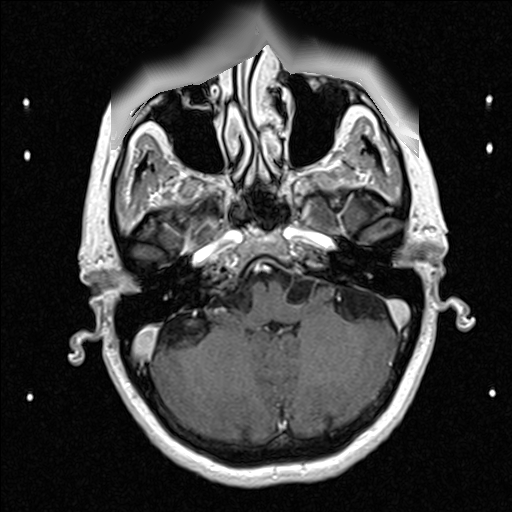
MRI through the posterior fossa, axial plane, 1.5 T. 65-year-old female patient; planning study for stereotactic radiosurgery. Anterior is up and the patient's left is on the viewer's right.
Post-gadolinium T1-weighted, slice 36 of 120 (counted upward, 1.5 mm apart).
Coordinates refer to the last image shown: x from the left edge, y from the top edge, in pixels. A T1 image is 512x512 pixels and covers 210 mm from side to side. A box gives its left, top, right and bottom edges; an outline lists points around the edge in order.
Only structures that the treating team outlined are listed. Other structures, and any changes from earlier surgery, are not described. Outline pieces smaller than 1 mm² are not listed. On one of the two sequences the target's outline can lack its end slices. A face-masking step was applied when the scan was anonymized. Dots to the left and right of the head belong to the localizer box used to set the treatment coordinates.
The tumor's outline lies higher up; there is none on this slice.
Cochlea on the right, box {"x1": 182, "y1": 273, "x2": 193, "y2": 282}.
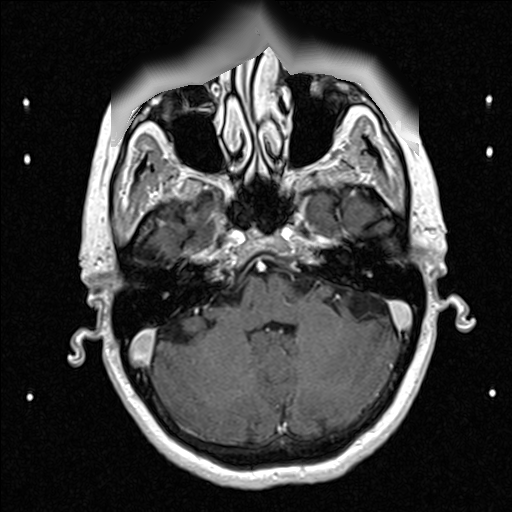
Slice 37 of 120, post-gadolinium T1-weighted.
Cochlea on the right, 2 parts, box {"x1": 181, "y1": 270, "x2": 189, "y2": 278}; box {"x1": 189, "y1": 271, "x2": 194, "y2": 278}.
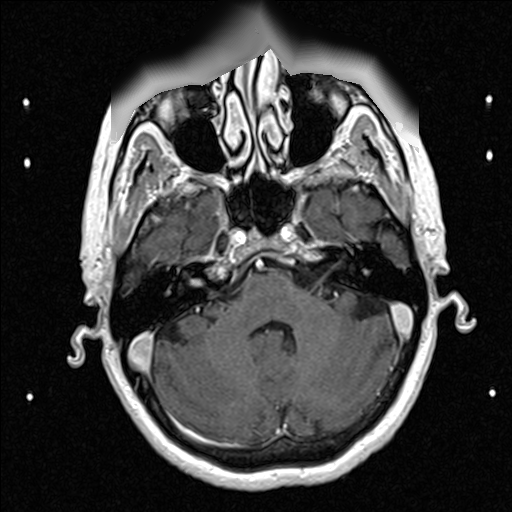
Slice 38 of 120, post-gadolinium T1-weighted.
Vestibular schwannoma on the right, box {"x1": 191, "y1": 279, "x2": 202, "y2": 286}. It measures 4.9 x 3.4 mm on this slice (longest diameter and the width at right angles to it). The lesion enhances. The tumor's outline begins on this slice and continues upward.
Cochlea on the right, 2 parts, box {"x1": 180, "y1": 269, "x2": 189, "y2": 280}; box {"x1": 189, "y1": 271, "x2": 194, "y2": 276}.
These levels pass through the lower part of the tumor, which is 6 mm tall in all.
The shortest distance from the tumor to the cochlea, over all slices, is 1.5 mm.